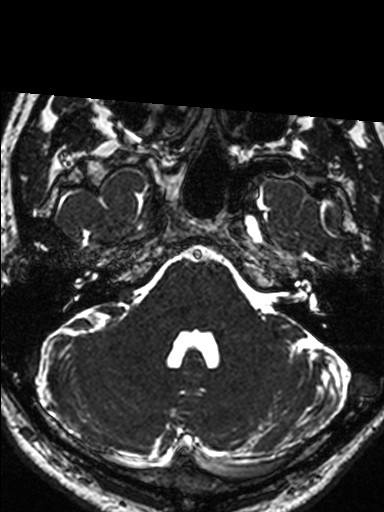
Routine clinical MRI of the inner ear region (axial, 1.5 T), man; right side of the patient on the left.
Slice 37 of 72, heavily T2-weighted 3D CISS (0.7 mm spacing, numbered from below).
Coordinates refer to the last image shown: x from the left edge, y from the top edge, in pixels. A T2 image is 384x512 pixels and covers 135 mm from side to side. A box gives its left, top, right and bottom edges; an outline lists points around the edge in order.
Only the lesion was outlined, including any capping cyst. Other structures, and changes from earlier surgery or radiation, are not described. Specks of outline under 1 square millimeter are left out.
Vestibular schwannoma (acoustic neuroma) on the right, box (x1=119 y1=290 x2=132 y2=304). On this slice it is 6.4 mm along its longest axis and 5 mm across.
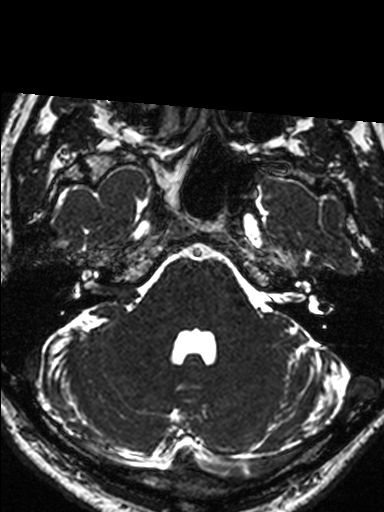
Slice 39 of 72, 1.4 mm higher.
Schwannoma, outline (98,286), (99,292), (101,292), (103,294), (106,294), (106,295), (110,295), (110,296), (120,300), (122,303), (131,303), (137,297), (136,290), (116,289), (116,288), (111,288), (111,287), (107,287), (107,286). On this slice it is 14 mm along its longest axis and 5.7 mm across. Compared with the bright fluid it appears gray.
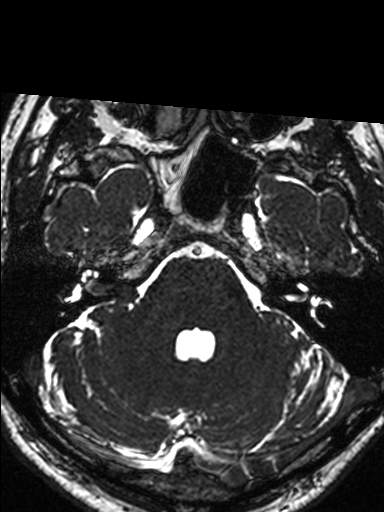
Slice 41 of 72, 1.4 mm higher.
Schwannoma, outline (92,286), (93,292), (101,295), (116,296), (119,300), (124,303), (129,303), (133,300), (136,300), (138,296), (138,293), (134,287), (128,287), (123,285), (114,286), (107,284), (95,284), (94,286). On this slice it is 16 mm along its longest axis and 6.2 mm across.
The tumor is at its widest on slice 41: 16 x 6.2 mm. Over all slices it is 7 mm tall, with a volume of 0.27 cm³.